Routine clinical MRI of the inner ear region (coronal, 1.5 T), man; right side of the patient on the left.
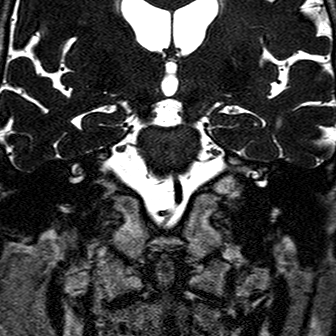
Heavily T2-weighted, slice 16 of 40 (counted from the front, 0.7 mm apart).
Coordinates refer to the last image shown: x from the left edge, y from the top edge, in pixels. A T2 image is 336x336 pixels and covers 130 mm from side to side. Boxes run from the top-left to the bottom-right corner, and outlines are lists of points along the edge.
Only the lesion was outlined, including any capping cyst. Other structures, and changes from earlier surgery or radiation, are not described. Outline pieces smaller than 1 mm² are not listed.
Vestibular schwannoma on the right, box [78, 163, 100, 168]. It measures 8.6 x 2.6 mm on this slice (longest diameter and the width at right angles to it).
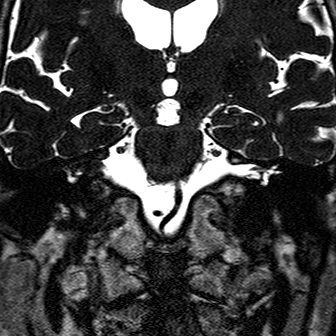
1.4 mm further back: slice 18/40.
Tumor: box [77, 159, 102, 176]. It measures 9.8 x 7.2 mm on this slice (longest diameter and the width at right angles to it). Compared with the bright fluid it appears gray.
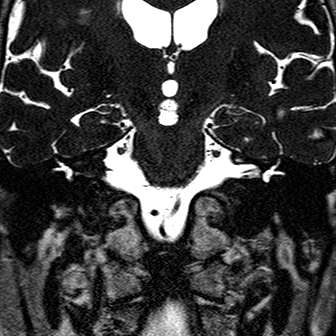
1.4 mm further back: slice 20/40.
Tumor: box [78, 158, 105, 178]. It measures 11 x 9.2 mm on this slice (longest diameter and the width at right angles to it). It is darker than the cerebrospinal fluid.
These levels pass through the front part of the tumor, which measures 11 mm from front to back in all.